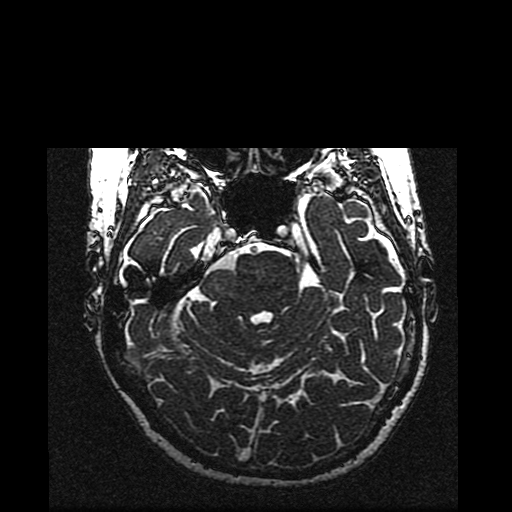
Axial 1.5 T MRI through the temporal bones and posterior fossa of a woman; standard radiological display. The plane is angled, so extents across slices are measured along the stack.
Slice 81 of 116, high-resolution T2-weighted (FIESTA) (0.4 mm spacing, numbered from below).
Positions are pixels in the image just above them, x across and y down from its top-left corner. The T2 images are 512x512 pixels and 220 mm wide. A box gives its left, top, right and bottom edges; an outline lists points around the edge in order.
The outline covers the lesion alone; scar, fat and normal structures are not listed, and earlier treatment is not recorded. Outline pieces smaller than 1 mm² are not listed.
There is a right-sided acoustic neuroma (vestibular schwannoma), box {"x1": 200, "y1": 253, "x2": 236, "y2": 299}. It measures 22 x 13 mm on this slice (longest diameter and the width at right angles to it). It is darker than the cerebrospinal fluid.
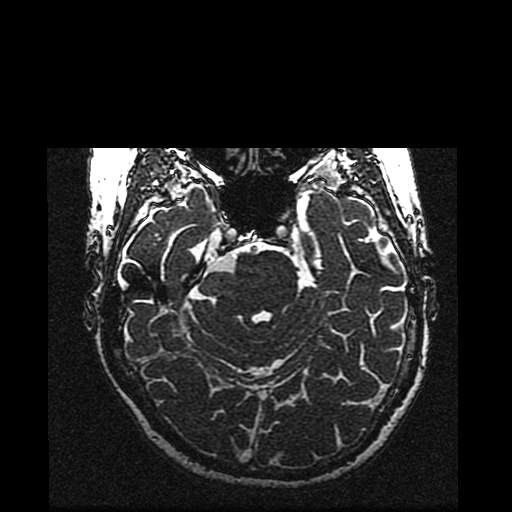
1.2 mm higher: slice 84/116.
Schwannoma, box {"x1": 199, "y1": 255, "x2": 237, "y2": 298}. It measures 21 x 14 mm on this slice (longest diameter and the width at right angles to it).
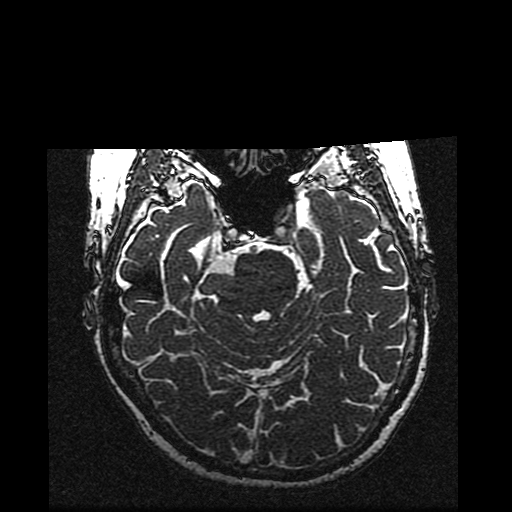
1.2 mm higher: slice 87/116.
Schwannoma, box {"x1": 198, "y1": 256, "x2": 236, "y2": 294}. It measures 21 x 14 mm on this slice (longest diameter and the width at right angles to it).
These levels pass through the upper part of a right acoustic neuroma (vestibular schwannoma) that spans 22 mm from bottom to top.